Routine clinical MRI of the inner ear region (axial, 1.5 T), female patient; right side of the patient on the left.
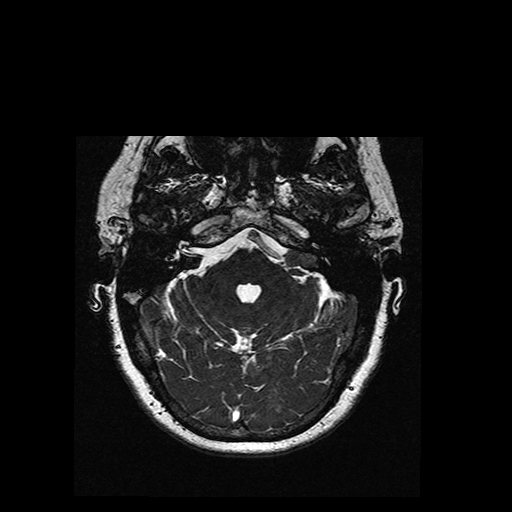
FIESTA image, slice 66/144 from the bottom; slice spacing 0.4 mm.
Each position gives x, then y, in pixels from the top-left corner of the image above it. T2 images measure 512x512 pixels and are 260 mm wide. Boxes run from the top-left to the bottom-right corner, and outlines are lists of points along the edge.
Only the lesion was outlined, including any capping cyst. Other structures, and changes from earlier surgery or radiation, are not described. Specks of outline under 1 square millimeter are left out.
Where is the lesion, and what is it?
Left vestibular schwannoma: box x1=286, y1=250, x2=301, y2=267. It measures 10 x 8.7 mm on this slice (longest diameter and the width at right angles to it). It is darker than the cerebrospinal fluid.
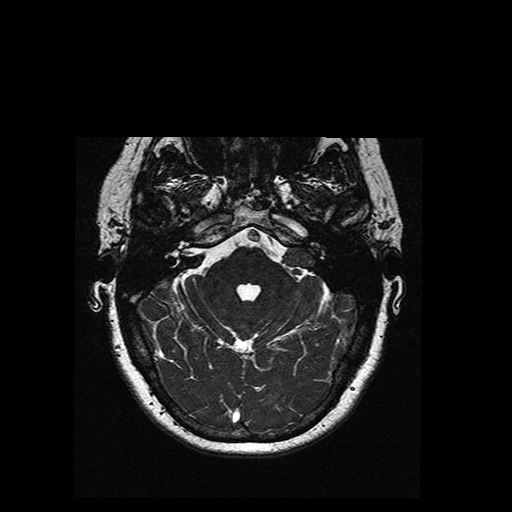
Slice 69 of 144, 1.2 mm higher.
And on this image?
Schwannoma, box x1=284, y1=248, x2=304, y2=267. It measures 12 x 11 mm on this slice (longest diameter and the width at right angles to it).
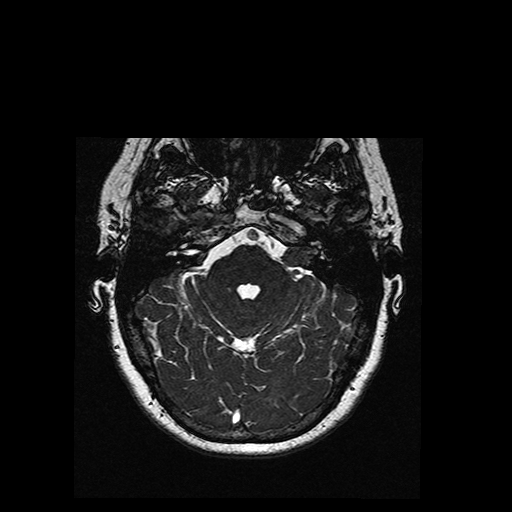
Slice 72 of 144, 1.2 mm higher.
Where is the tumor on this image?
Schwannoma, box x1=283, y1=246, x2=318, y2=267. It measures 19 x 11 mm on this slice (longest diameter and the width at right angles to it).
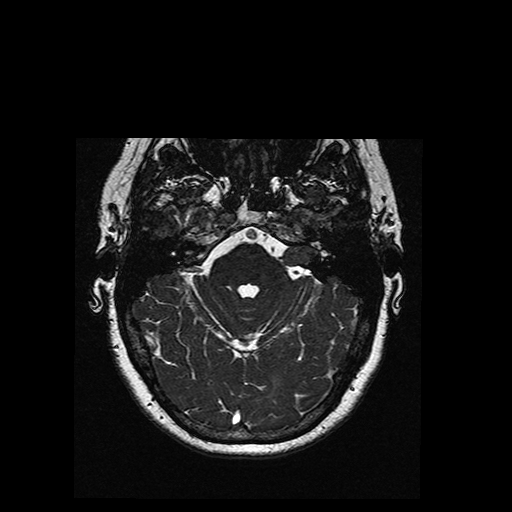
Slice 75 of 144, 1.2 mm higher.
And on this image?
Schwannoma, box x1=284, y1=246, x2=319, y2=266. It measures 19 x 10 mm on this slice (longest diameter and the width at right angles to it).
These levels pass through the middle part of the tumor, which is 9.6 mm tall in all.